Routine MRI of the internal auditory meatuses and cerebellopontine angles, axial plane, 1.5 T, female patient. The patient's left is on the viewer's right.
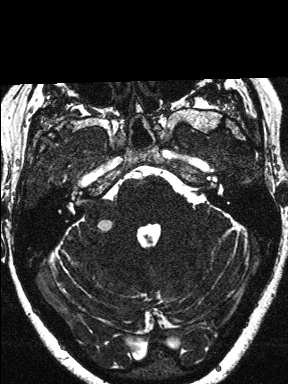
Heavily T2-weighted 3D CISS image, slice 32/64 from the bottom; slice spacing 0.7 mm.
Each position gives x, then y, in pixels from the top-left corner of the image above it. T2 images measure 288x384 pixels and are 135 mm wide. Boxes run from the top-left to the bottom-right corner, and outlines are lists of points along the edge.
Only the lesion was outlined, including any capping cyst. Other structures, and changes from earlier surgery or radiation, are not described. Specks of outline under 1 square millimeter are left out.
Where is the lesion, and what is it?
There is a right-sided vestibular schwannoma, outline [79, 204], [79, 206], [85, 209], [85, 219], [88, 226], [95, 232], [112, 232], [120, 222], [120, 214], [116, 206], [110, 200], [87, 199]. Longest in-plane diameter 21 mm, perpendicular width 16 mm. Its signal is lower than that of CSF on this sequence.
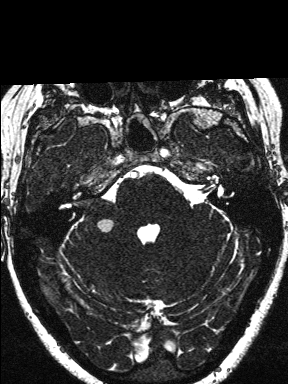
Slice 34 of 64, 1.4 mm higher.
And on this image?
Schwannoma, outline [77, 202], [78, 207], [85, 210], [85, 225], [90, 232], [94, 234], [105, 234], [112, 231], [117, 226], [120, 219], [120, 213], [118, 208], [112, 202], [100, 198], [91, 198]. Longest in-plane diameter 22 mm, perpendicular width 17 mm.
These levels pass through the middle part of the tumor, which is 15 mm tall in all.